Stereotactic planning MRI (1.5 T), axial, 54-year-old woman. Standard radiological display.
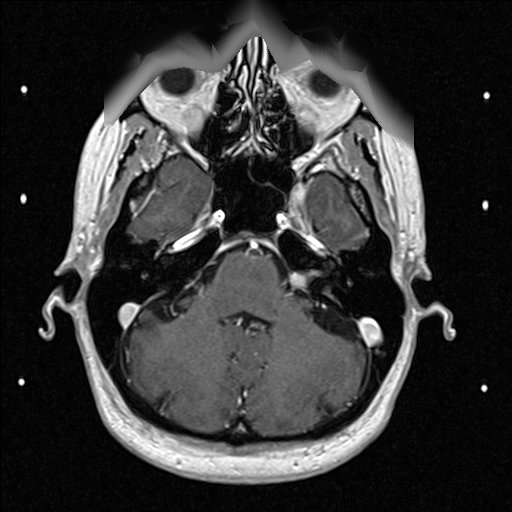
Contrast-enhanced T1-weighted image, slice 50/120 from the bottom; slice spacing 1.5 mm.
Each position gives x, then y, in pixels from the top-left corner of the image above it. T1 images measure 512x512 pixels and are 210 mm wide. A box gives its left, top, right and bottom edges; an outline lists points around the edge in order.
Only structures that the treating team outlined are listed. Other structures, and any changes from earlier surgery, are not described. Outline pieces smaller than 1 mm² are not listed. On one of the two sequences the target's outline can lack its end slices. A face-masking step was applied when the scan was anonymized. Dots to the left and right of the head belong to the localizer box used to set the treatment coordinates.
There is a left-sided acoustic neuroma (vestibular schwannoma), box left=289, top=271, right=317, bottom=289. On this slice it is 12 mm along its longest axis and 7.5 mm across. Enhancement is heterogeneous, with some poorly enhancing parts.
Cochlea on the left, box left=322, top=260, right=336, bottom=269.
This level passes through the lower part of a left acoustic neuroma (vestibular schwannoma) that spans 10 mm from bottom to top.
The shortest distance from the tumor to the cochlea, over all slices, is 2.1 mm.